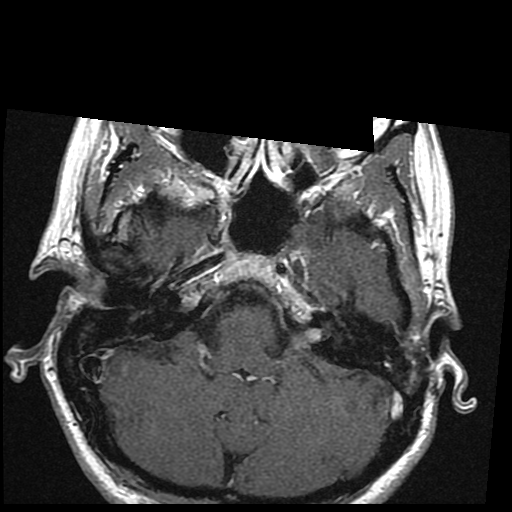
Routine clinical MRI of the inner ear region (axial, 1.5 T), woman; right side of the patient on the left.
Post-gadolinium T1-weighted image, slice 6/15 from the bottom; slice spacing 3.3 mm.
FINDINGS:
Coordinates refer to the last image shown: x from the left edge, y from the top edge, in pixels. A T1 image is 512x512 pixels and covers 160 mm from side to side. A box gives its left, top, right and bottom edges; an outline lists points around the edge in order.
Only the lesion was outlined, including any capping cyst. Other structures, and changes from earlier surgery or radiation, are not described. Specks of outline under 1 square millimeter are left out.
There is a left-sided vestibular schwannoma, outline [323, 332], [320, 330], [314, 329], [314, 328], [308, 328], [308, 329], [304, 329], [302, 331], [296, 331], [291, 336], [291, 346], [294, 349], [305, 349], [306, 347], [308, 347], [311, 344], [318, 343], [323, 337]. It measures 11 x 6.2 mm on this slice (longest diameter and the width at right angles to it). This is the lowest slice with a tumor outline.
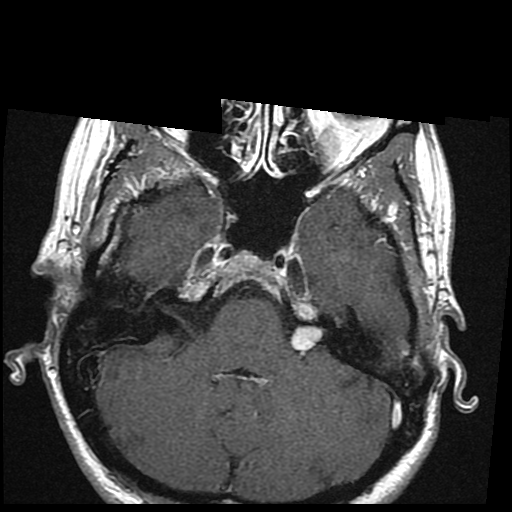
3.3 mm higher: slice 7/15.
Schwannoma, outline [324, 329], [313, 325], [303, 325], [303, 326], [295, 327], [295, 332], [291, 338], [291, 347], [296, 353], [310, 352], [322, 342], [324, 336]. It measures 12 x 9 mm on this slice (longest diameter and the width at right angles to it). It is bright after contrast. The tumor's outline ends on this slice.
Impression:
The tumor is at its widest on slice 7: 12 x 9 mm. Over all slices it is 6.6 mm tall, with a volume of 0.39 cm³.